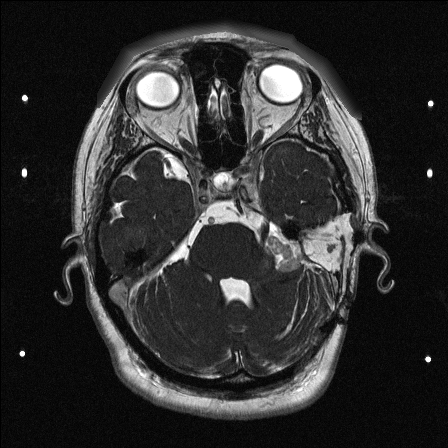
54-year-old female patient. Axial 1.5 T MRI through the skull base and posterior fossa, done to plan Gamma Knife treatment; right side of the patient on the left.
CISS, slice 34 of 80 (counted upward, 1.5 mm apart).
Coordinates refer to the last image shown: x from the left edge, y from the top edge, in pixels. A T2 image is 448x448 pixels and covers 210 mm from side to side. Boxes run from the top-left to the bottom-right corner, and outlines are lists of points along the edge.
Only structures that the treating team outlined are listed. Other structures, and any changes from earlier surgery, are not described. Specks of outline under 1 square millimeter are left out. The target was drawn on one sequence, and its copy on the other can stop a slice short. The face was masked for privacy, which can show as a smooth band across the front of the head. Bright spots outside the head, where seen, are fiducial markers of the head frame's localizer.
Vestibular schwannoma on the left, outline (296 269), (286 273), (278 270), (267 253), (264 252), (263 246), (267 241), (267 236), (272 234), (283 239), (287 243), (291 244), (296 250), (299 251), (300 262). On this slice it is 20 mm along its longest axis and 13 mm across.
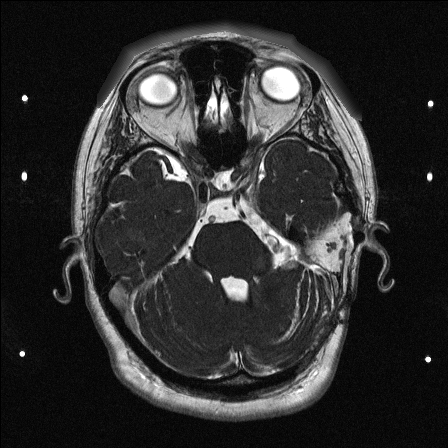
Slice 35 of 80, CISS.
Tumor: outline (285 258), (280 260), (276 258), (271 250), (272 247), (270 246), (272 242), (274 241), (277 243), (279 242), (283 244), (286 248), (287 254). On this slice it is 9.7 mm along its longest axis and 6.8 mm across.
These levels pass through the upper part of a left vestibular schwannoma that spans 20 mm from bottom to top.